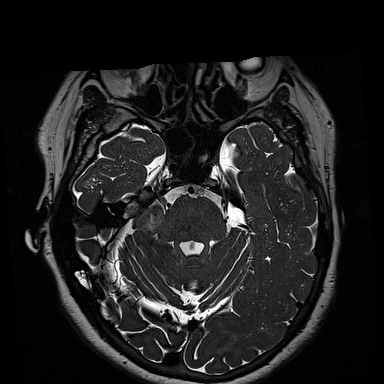
Axial MRI of the internal auditory canals at 3 T in a female patient, from routine clinical care. The patient's right is on the left of the image.
High-resolution T2-weighted (SPACE), slice 47 of 60 (counted upward, 0.5 mm apart).
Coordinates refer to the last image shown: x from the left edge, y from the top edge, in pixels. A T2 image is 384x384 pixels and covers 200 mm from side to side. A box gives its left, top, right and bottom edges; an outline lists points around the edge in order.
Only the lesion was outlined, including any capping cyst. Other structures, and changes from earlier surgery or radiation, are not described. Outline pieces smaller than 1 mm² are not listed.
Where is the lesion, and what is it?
On the patient's right side there is an acoustic neuroma (vestibular schwannoma): outline [162,206], [153,206], [150,209], [143,209], [143,210], [140,210], [140,207], [129,208], [128,216], [129,217], [135,216], [135,224], [140,230], [144,231], [145,233], [156,233], [161,228], [165,220]. On this slice it is 20 mm along its longest axis and 16 mm across. Its signal is lower than that of CSF on this sequence.
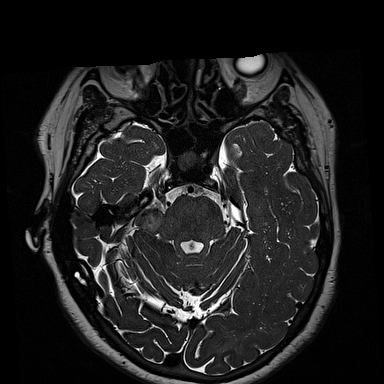
Slice 49 of 60, 1 mm higher.
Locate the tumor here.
The tumor on this image: outline [148,209], [148,210], [144,211], [140,216], [138,216], [136,224], [139,228], [143,229], [143,231], [146,231], [149,234], [156,234], [156,233], [158,233], [158,231], [163,226], [164,215], [160,211], [158,211], [158,209]. On this slice it is 15 mm along its longest axis and 14 mm across. Its signal is lower than that of CSF on this sequence.
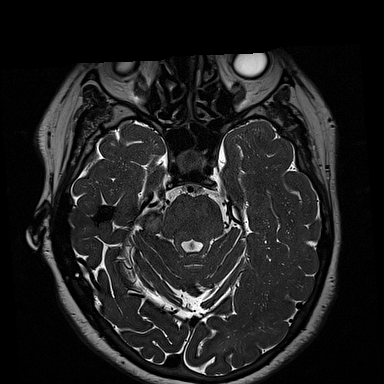
Slice 51 of 60, 1 mm higher.
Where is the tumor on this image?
The tumor on this image: outline [158,212], [151,212], [146,216], [143,216], [143,218], [139,219], [139,223], [143,228], [143,233], [156,234], [158,232], [163,216], [161,216], [161,214], [158,214]. On this slice it is 14 mm along its longest axis and 12 mm across.
These levels pass through the upper part of the tumor, which is 18 mm tall in all.